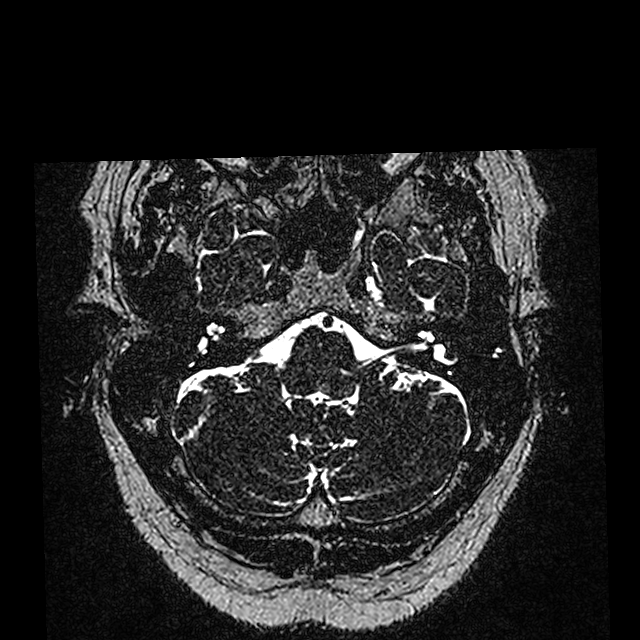
Routine MRI of the internal auditory meatuses and cerebellopontine angles, axial plane, 1.5 T, man. The patient's left is on the viewer's right. The slices are somewhat oblique; heights and depths follow the stack.
T2-weighted 3D SPACE, slice 34 of 72 (counted upward, 0.6 mm apart).
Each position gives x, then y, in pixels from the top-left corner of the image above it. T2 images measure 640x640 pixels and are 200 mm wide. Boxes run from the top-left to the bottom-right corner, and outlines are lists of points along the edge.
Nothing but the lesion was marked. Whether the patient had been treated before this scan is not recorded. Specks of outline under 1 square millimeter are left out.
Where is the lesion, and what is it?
There is a right-sided vestibular schwannoma, box left=252, top=350, right=259, bottom=359. Longest in-plane diameter 3.5 mm, perpendicular width 3 mm. The tumor's outline begins on this slice and continues upward.
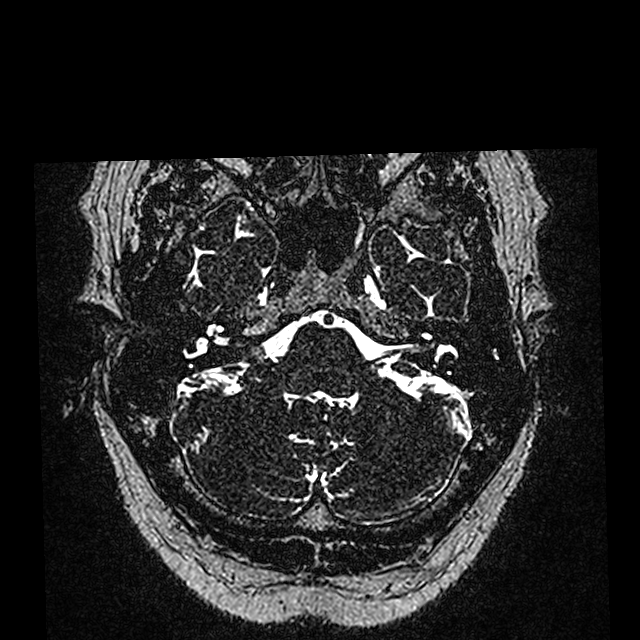
Slice 36 of 72, 1.2 mm higher.
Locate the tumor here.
Tumor: outline [229, 339], [229, 347], [233, 348], [237, 353], [239, 353], [244, 358], [244, 360], [249, 362], [250, 365], [255, 368], [255, 370], [262, 372], [272, 372], [272, 360], [267, 360], [264, 358], [263, 349], [261, 347], [252, 347], [249, 343]. Longest in-plane diameter 17 mm, perpendicular width 6.8 mm. Its signal is lower than that of CSF on this sequence.
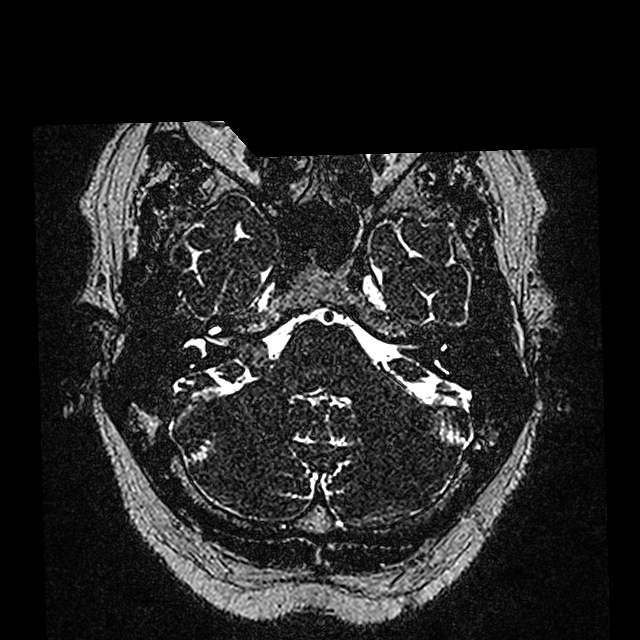
Slice 38 of 72, 1.2 mm higher.
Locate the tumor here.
Tumor: outline [229, 340], [229, 345], [238, 354], [239, 361], [243, 362], [248, 367], [251, 375], [259, 375], [269, 369], [269, 364], [267, 362], [269, 359], [268, 344], [262, 340]. Longest in-plane diameter 15 mm, perpendicular width 11 mm. Compared with the bright fluid it appears gray.
Right vestibular schwannoma, 17 x 6.8 mm at its widest on T2, 9.6 mm craniocaudally; volume 0.57 cm³.